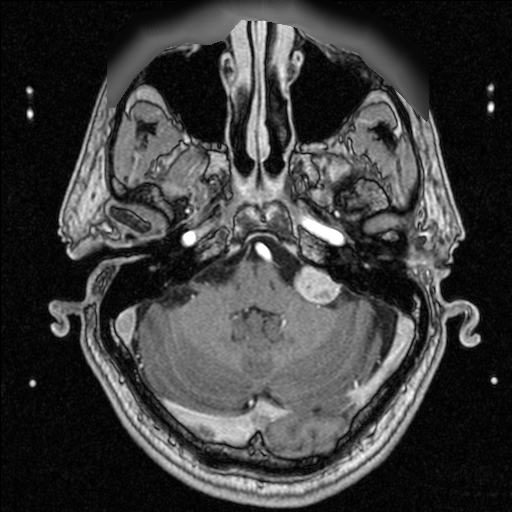
Axial MRI of the head at 1.5 T in a 60-year-old male patient, acquired for Gamma Knife radiosurgery planning. The patient's right is on the left of the image.
Contrast-enhanced T1-weighted image, slice 29/120 from the bottom; slice spacing 1.5 mm.
FINDINGS:
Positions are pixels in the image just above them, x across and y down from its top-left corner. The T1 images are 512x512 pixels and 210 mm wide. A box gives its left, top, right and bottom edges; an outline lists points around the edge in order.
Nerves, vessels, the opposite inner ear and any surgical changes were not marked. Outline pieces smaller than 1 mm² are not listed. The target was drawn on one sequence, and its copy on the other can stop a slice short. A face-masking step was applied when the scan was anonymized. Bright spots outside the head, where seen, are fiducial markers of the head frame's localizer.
On the patient's left side there is a vestibular schwannoma (acoustic neuroma): box {"x1": 295, "y1": 267, "x2": 340, "y2": 304}. On this slice it is 18 mm along its longest axis and 14 mm across. The lesion enhances fairly homogeneously.
The left cochlea: box {"x1": 338, "y1": 249, "x2": 352, "y2": 259}.
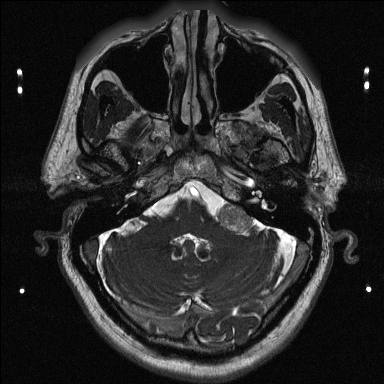
Nearly the same level, thin-slice T2-weighted CISS, slice 20/80.
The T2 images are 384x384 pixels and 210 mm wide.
The tumor on this image: box {"x1": 219, "y1": 203, "x2": 252, "y2": 232}. On this slice it is 19 mm along its longest axis and 14 mm across. Its signal is lower than that of CSF on this sequence.
The left cochlea: box {"x1": 252, "y1": 190, "x2": 262, "y2": 197}.
Impression:
This level passes through the lower part of the tumor, which is 21 mm tall in all.
At their closest over all slices, the outlines of the tumor and the cochlea are 3.7 mm apart.